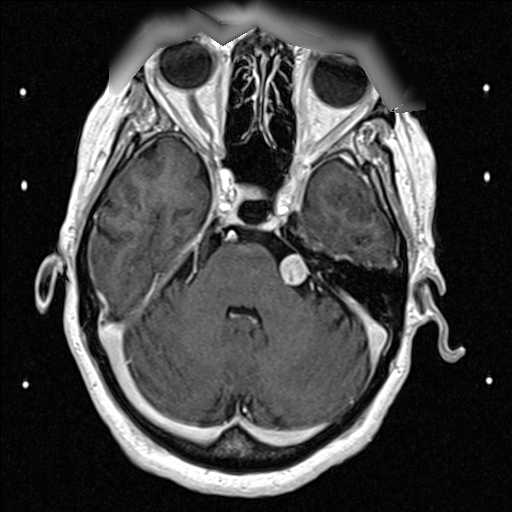
Axial MRI of the head at 1.5 T in a 73-year-old female patient, acquired for Gamma Knife radiosurgery planning. The patient's right is on the left of the image.
Slice 41 of 120, post-gadolinium T1-weighted (1.5 mm spacing, numbered from below).
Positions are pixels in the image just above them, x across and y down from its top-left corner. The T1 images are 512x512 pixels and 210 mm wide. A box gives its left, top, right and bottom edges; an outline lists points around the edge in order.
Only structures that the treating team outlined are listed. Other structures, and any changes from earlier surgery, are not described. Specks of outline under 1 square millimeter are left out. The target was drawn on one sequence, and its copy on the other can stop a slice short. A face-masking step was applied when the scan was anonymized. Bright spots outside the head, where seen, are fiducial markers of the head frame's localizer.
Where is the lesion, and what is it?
There is a left-sided vestibular schwannoma, box {"left": 280, "top": 254, "right": 308, "bottom": 286}. Longest in-plane diameter 14 mm, perpendicular width 12 mm. It enhances strongly and fairly evenly.
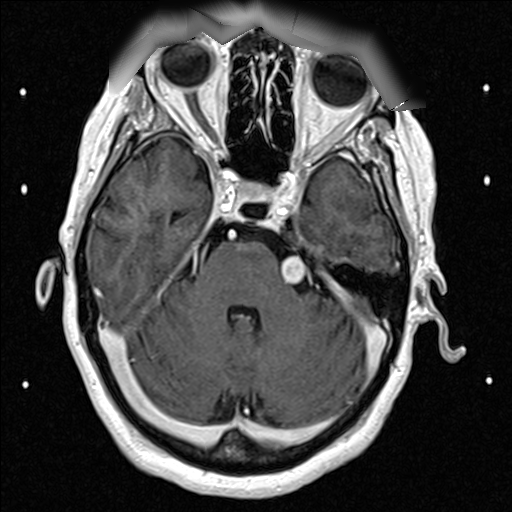
Slice 42 of 120, post-gadolinium T1-weighted.
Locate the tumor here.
Schwannoma, box {"left": 281, "top": 256, "right": 305, "bottom": 284}. Longest in-plane diameter 12 mm, perpendicular width 11 mm. Enhancement is strong and mostly uniform.
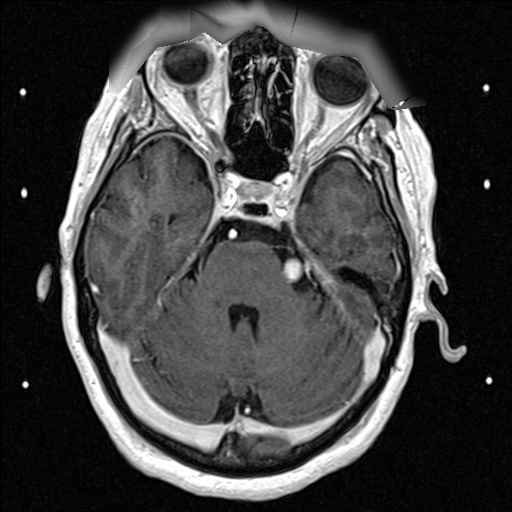
Slice 43 of 120, post-gadolinium T1-weighted.
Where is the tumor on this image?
Schwannoma, box {"left": 281, "top": 258, "right": 303, "bottom": 282}. Longest in-plane diameter 10 mm, perpendicular width 8.2 mm. It is bright after contrast.
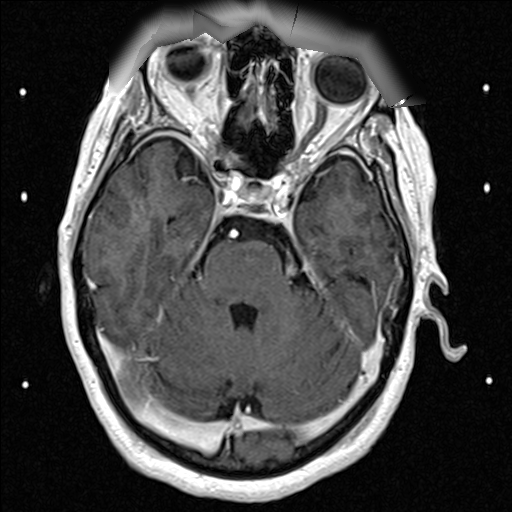
Slice 44 of 120, post-gadolinium T1-weighted.
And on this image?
Schwannoma, box {"left": 286, "top": 263, "right": 297, "bottom": 277}. Longest in-plane diameter 5.9 mm, perpendicular width 5 mm. It is bright after contrast. This slice clips the upper edge of the tumor.
These levels pass through the upper part of the tumor, which is 14 mm tall in all.